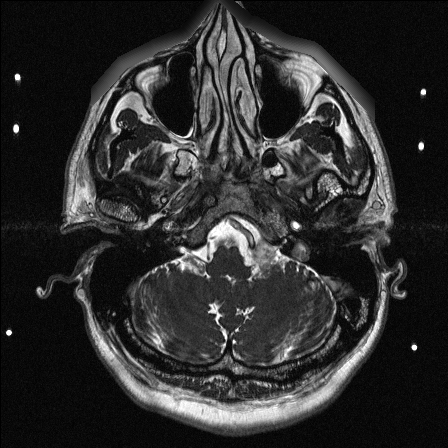
Stereotactic planning MRI (1.5 T), axial, 50-year-old man. Standard radiological display.
Heavily T2-weighted 3D CISS, slice 29 of 80 (counted upward, 1.5 mm apart).
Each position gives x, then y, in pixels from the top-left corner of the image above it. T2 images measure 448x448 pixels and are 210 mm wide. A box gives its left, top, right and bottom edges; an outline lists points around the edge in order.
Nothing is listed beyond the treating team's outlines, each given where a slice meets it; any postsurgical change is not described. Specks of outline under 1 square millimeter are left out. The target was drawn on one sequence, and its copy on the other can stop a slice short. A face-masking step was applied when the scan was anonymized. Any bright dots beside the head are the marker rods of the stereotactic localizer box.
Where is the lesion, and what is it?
Vestibular schwannoma on the left, box left=251, top=240, right=275, bottom=265. It measures 12 x 11 mm on this slice (longest diameter and the width at right angles to it). It is darker than the cerebrospinal fluid.
This level passes through the lower part of the tumor, which is 22 mm tall in all.